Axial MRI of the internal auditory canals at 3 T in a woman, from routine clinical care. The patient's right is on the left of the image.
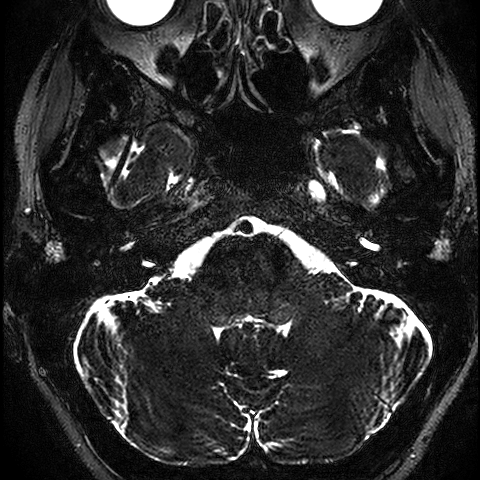
Slice 17 of 50, heavily T2-weighted (0.5 mm spacing, numbered from below).
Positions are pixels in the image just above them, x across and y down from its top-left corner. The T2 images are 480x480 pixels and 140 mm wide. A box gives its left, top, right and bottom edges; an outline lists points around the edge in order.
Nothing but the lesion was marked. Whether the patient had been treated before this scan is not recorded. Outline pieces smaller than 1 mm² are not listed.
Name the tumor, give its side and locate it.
Right vestibular schwannoma: box (x1=154 y1=257 x2=177 y2=275). On this slice it is 8.2 mm along its longest axis and 4.3 mm across.
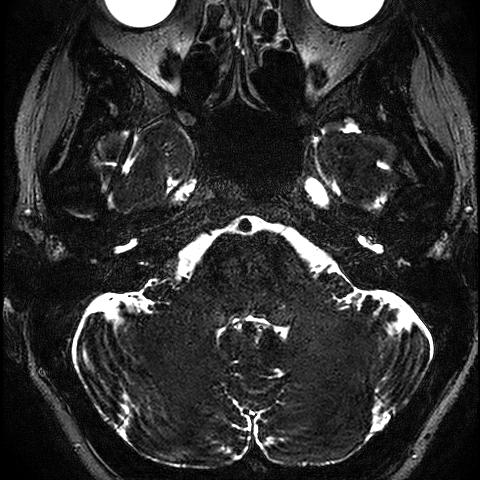
1 mm higher: slice 19/50.
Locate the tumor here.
Schwannoma, outline (179,255), (177,255), (173,259), (168,259), (167,262), (156,271), (155,275), (153,277), (158,280), (164,280), (169,276), (174,276), (175,272), (176,272), (177,265), (178,265). On this slice it is 9.9 mm along its longest axis and 4.9 mm across.
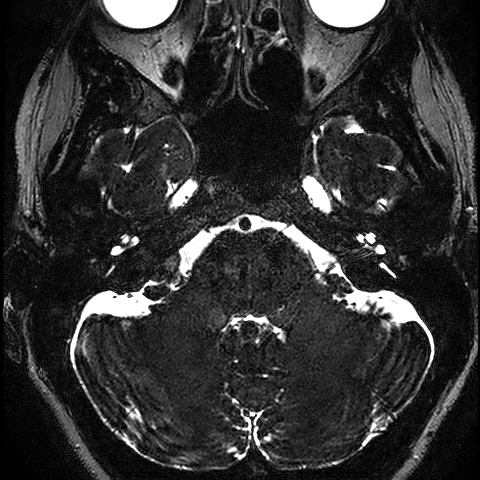
1 mm higher: slice 21/50.
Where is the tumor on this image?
Schwannoma, outline (180,255), (172,254), (167,257), (161,264), (160,268), (155,271), (155,273), (150,277), (150,281), (155,283), (166,282), (169,285), (178,284), (178,282), (180,281), (178,265), (180,263). On this slice it is 12 mm along its longest axis and 8 mm across. It is darker than the cerebrospinal fluid.
These levels pass through the lower part of the tumor, which is 12 mm tall in all.